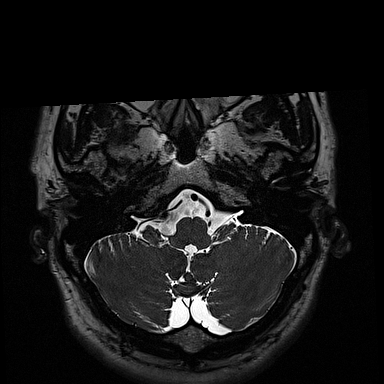
Axial 3 T MRI through the temporal bones and posterior fossa of a male patient; standard radiological display.
Slice 16 of 60, heavily T2-weighted (0.5 mm spacing, numbered from below).
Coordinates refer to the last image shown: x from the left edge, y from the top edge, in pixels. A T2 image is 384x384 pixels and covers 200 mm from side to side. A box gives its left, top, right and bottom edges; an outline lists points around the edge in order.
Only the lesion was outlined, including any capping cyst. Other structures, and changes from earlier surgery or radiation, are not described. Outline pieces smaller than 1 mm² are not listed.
Right vestibular schwannoma: box (x1=161 y1=226 x2=169 y2=235). On this slice it is 5.8 mm along its longest axis and 5 mm across. The tumor's outline begins on this slice and continues upward.
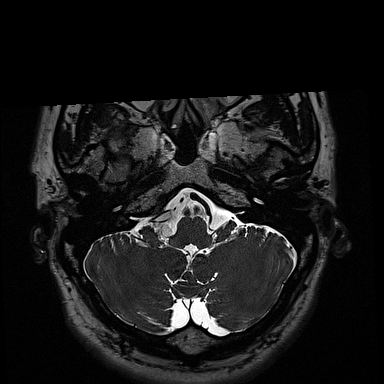
Slice 18 of 60.
The tumor on this image: outline (155,225), (155,237), (160,238), (160,239), (168,239), (170,237), (170,229), (167,224), (157,224), (157,225). On this slice it is 9.9 mm along its longest axis and 9.1 mm across. It is darker than the cerebrospinal fluid.
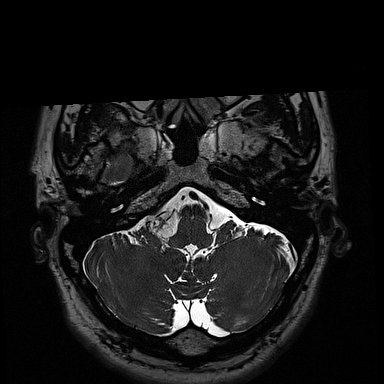
Slice 20 of 60.
The tumor on this image: outline (148,215), (148,218), (146,219), (146,226), (149,233), (152,236), (162,240), (169,239), (172,236), (172,227), (170,226), (168,221), (162,219), (161,216), (158,215). On this slice it is 16 mm along its longest axis and 11 mm across.
These levels pass through the lower part of a right vestibular schwannoma that spans 20 mm from bottom to top.